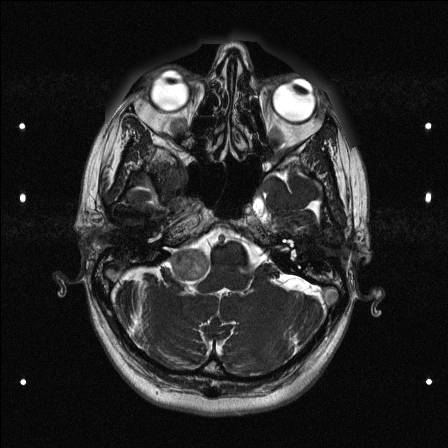
48-year-old woman. Axial 1.5 T MRI through the skull base and posterior fossa, done to plan Gamma Knife treatment; right side of the patient on the left.
Slice 27 of 80, thin-slice T2-weighted CISS (1.5 mm spacing, numbered from below).
FINDINGS:
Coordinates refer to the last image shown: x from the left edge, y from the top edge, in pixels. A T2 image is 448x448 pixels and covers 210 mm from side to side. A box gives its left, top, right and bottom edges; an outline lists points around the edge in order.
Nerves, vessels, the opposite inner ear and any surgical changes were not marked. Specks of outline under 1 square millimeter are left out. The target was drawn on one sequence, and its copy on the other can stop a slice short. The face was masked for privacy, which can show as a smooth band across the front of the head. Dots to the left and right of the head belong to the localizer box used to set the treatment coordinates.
Right vestibular schwannoma: outline (205,253), (210,262), (209,268), (202,278), (195,281), (182,282), (172,279), (171,259), (176,254), (186,250), (198,249). Longest in-plane diameter 19 mm, perpendicular width 16 mm. It is darker than the cerebrospinal fluid.
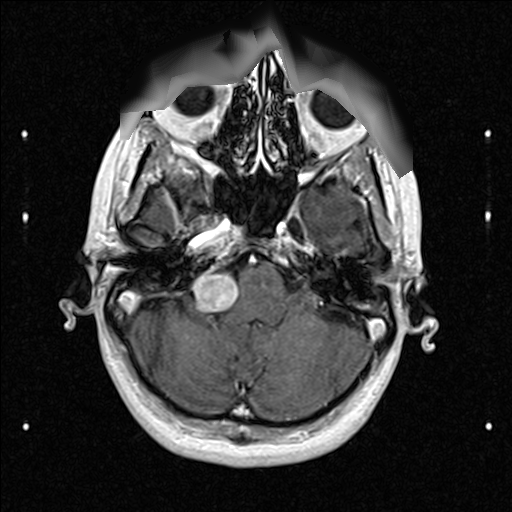
Contrast-enhanced T1-weighted 3D gradient-echo image at about the same level (slice 35 of 120).
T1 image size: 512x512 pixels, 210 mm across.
Tumor: outline (232,277), (239,290), (238,296), (230,307), (221,311), (207,313), (196,308), (194,285), (200,280), (207,276), (226,274). Longest in-plane diameter 20 mm, perpendicular width 16 mm. It enhances strongly and fairly evenly.
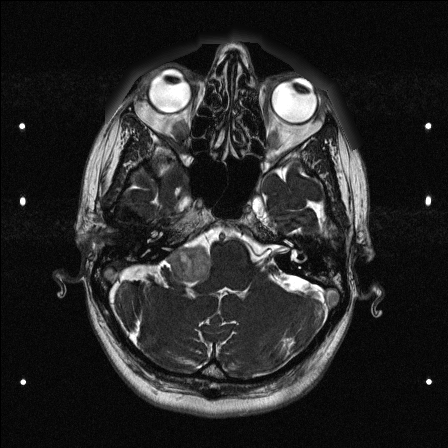
Thin-slice T2-weighted CISS, one slice higher (28/80).
Tumor: outline (206,249), (212,262), (210,274), (206,280), (202,283), (179,285), (173,281), (170,271), (169,258), (181,249), (197,245), (202,246). Longest in-plane diameter 21 mm, perpendicular width 20 mm.
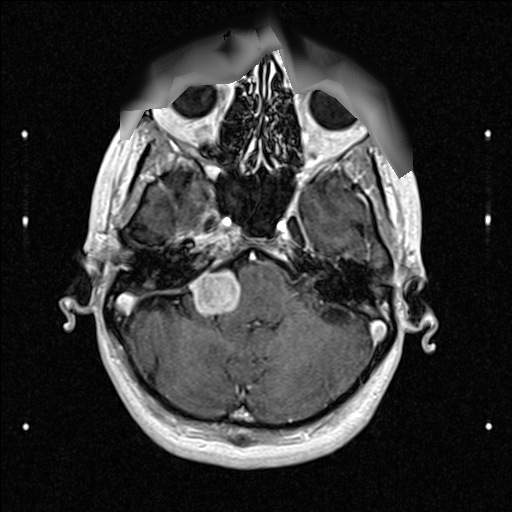
Contrast-enhanced T1-weighted 3D gradient-echo image at about the same level (slice 36 of 120).
Tumor: outline (203,316), (196,309), (192,291), (192,284), (205,274), (224,270), (230,271), (235,275), (242,289), (237,308), (230,314). Longest in-plane diameter 22 mm, perpendicular width 20 mm.
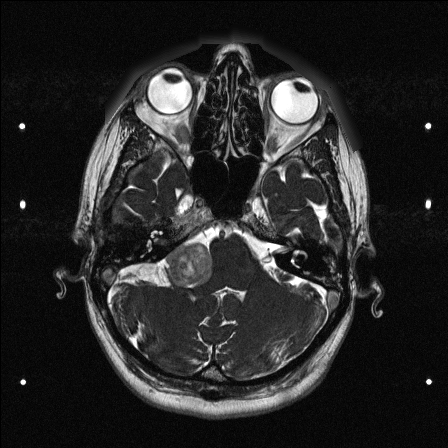
Thin-slice T2-weighted CISS, one slice higher (29/80).
Tumor: outline (212,274), (208,281), (201,285), (191,287), (178,286), (171,279), (167,257), (180,245), (201,244), (207,248), (212,257). Longest in-plane diameter 23 mm, perpendicular width 23 mm.
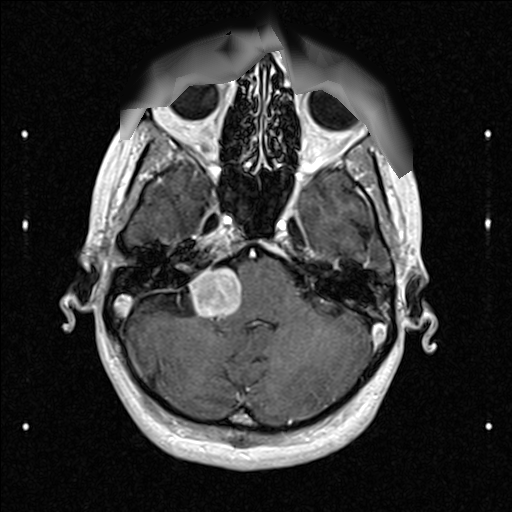
Contrast-enhanced T1-weighted 3D gradient-echo image at about the same level (slice 37 of 120).
Tumor: 2 parts, outline (197,315), (191,296), (189,283), (205,270), (224,268), (233,271), (242,285), (241,303), (238,309), (231,315), (217,319), (203,318); box (x1=176 y1=265 x2=189 y2=270).
IMPRESSION:
These levels pass through the lower part of a right vestibular schwannoma that spans 32 mm from bottom to top.